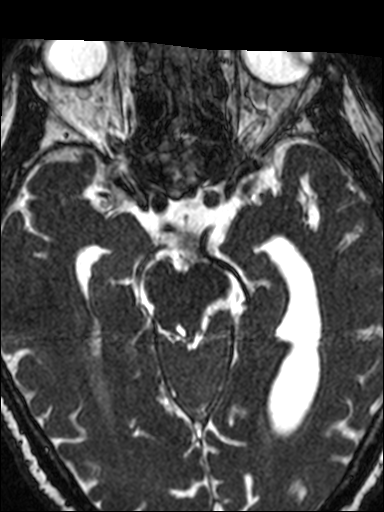
Axial 1.5 T MRI through the temporal bones and posterior fossa of a male patient; standard radiological display.
Heavily T2-weighted 3D CISS image, slice 81/88 from the bottom; slice spacing 0.7 mm.
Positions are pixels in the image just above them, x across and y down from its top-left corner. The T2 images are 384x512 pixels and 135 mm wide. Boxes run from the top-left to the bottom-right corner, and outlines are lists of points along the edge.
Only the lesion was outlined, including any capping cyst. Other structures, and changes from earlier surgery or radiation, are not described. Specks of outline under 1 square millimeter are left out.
Left acoustic neuroma (vestibular schwannoma): outline [228, 312], [220, 311], [213, 316], [212, 321], [209, 324], [209, 327], [208, 327], [208, 330], [206, 333], [206, 336], [208, 338], [216, 338], [221, 335], [224, 335], [232, 327], [233, 320]. It measures 12 x 7.6 mm on this slice (longest diameter and the width at right angles to it). It is darker than the cerebrospinal fluid.
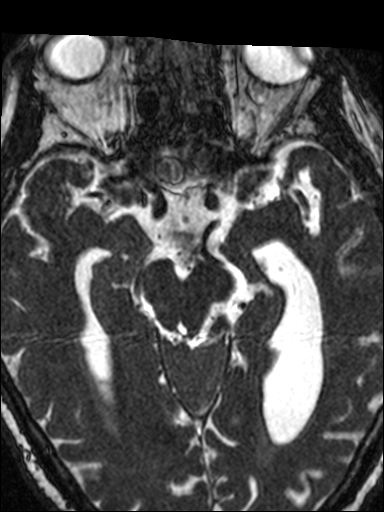
Slice 83 of 88, 1.4 mm higher.
Schwannoma, outline [229, 320], [225, 316], [219, 316], [215, 320], [214, 324], [212, 325], [211, 331], [208, 333], [208, 336], [216, 337], [219, 333], [226, 332], [227, 330], [229, 330], [230, 329]. It measures 9.2 x 6 mm on this slice (longest diameter and the width at right angles to it). It is darker than the cerebrospinal fluid.
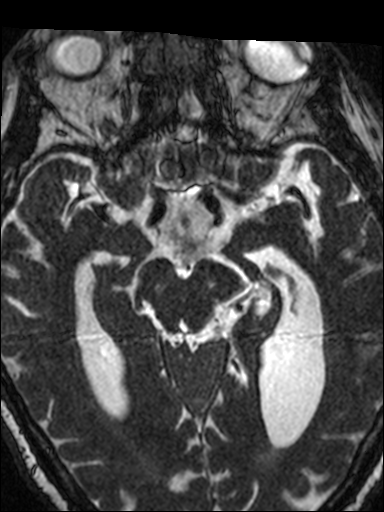
Slice 85 of 88, 1.4 mm higher.
Schwannoma, box left=214, top=326, right=222, bottom=334. It measures 3.2 x 2.7 mm on this slice (longest diameter and the width at right angles to it). This is the highest slice with a tumor outline.
These levels pass through the upper part of a left acoustic neuroma (vestibular schwannoma) that spans 43 mm from bottom to top.